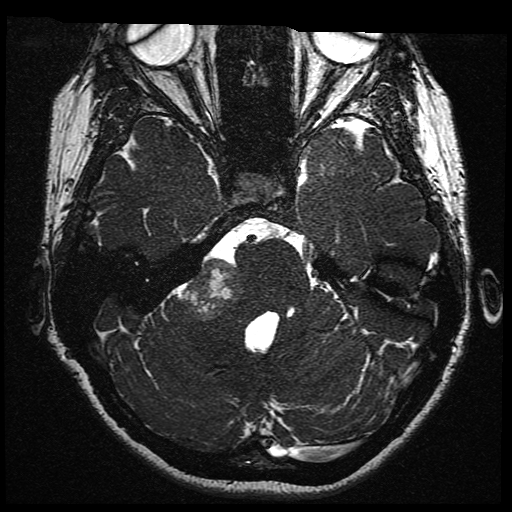
Routine MRI of the internal auditory meatuses and cerebellopontine angles, axial plane, 1.5 T, female patient. The patient's left is on the viewer's right.
Slice 67 of 96, heavily T2-weighted 3D FIESTA (0.4 mm spacing, numbered from below).
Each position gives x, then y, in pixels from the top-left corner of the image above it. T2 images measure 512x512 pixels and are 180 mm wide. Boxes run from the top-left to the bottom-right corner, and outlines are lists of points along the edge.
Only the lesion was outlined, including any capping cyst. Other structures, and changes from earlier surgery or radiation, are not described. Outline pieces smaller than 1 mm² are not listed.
Vestibular schwannoma (acoustic neuroma) on the right, outline (x=228, y=260), (x=206, y=259), (x=203, y=266), (x=185, y=284), (x=183, y=308), (x=187, y=317), (x=194, y=322), (x=213, y=322), (x=238, y=303), (x=242, y=292), (x=242, y=279). It measures 25 x 20 mm on this slice (longest diameter and the width at right angles to it). Its signal is lower than that of CSF on this sequence.
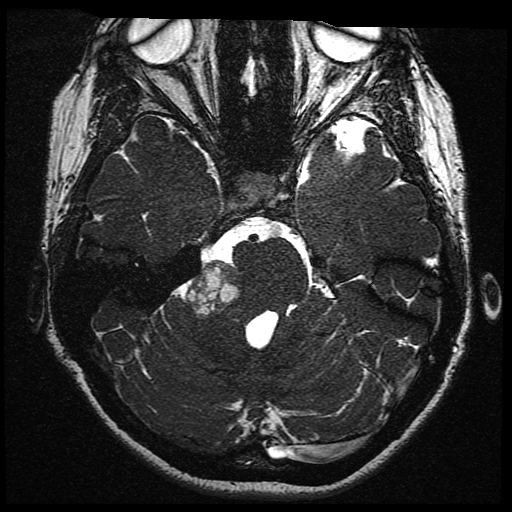
Slice 70 of 96.
Schwannoma, outline (x=226, y=260), (x=211, y=260), (x=196, y=276), (x=191, y=286), (x=186, y=289), (x=187, y=301), (x=197, y=319), (x=217, y=317), (x=238, y=302), (x=240, y=298), (x=238, y=270). It measures 23 x 18 mm on this slice (longest diameter and the width at right angles to it). Its signal is lower than that of CSF on this sequence.
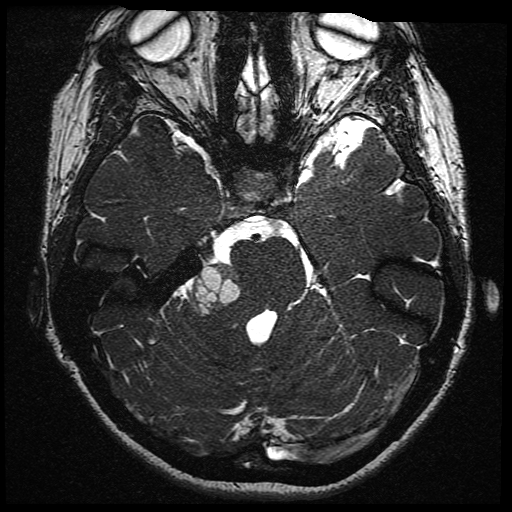
Slice 73 of 96.
Schwannoma, outline (x=232, y=267), (x=228, y=265), (x=205, y=266), (x=198, y=271), (x=191, y=285), (x=191, y=300), (x=202, y=316), (x=213, y=316), (x=223, y=307), (x=233, y=305), (x=239, y=301), (x=240, y=277). It measures 20 x 18 mm on this slice (longest diameter and the width at right angles to it). Compared with the bright fluid it appears gray.
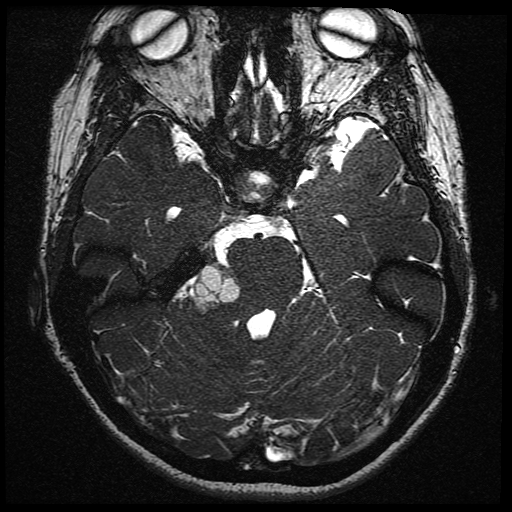
Slice 76 of 96.
Schwannoma, outline (x=222, y=265), (x=207, y=265), (x=201, y=268), (x=201, y=273), (x=194, y=279), (x=189, y=295), (x=195, y=305), (x=204, y=312), (x=211, y=312), (x=215, y=308), (x=232, y=303), (x=240, y=296), (x=238, y=275), (x=232, y=269). It measures 19 x 16 mm on this slice (longest diameter and the width at right angles to it).
These levels pass through the upper part of a right vestibular schwannoma (acoustic neuroma) that spans 33 mm from bottom to top.